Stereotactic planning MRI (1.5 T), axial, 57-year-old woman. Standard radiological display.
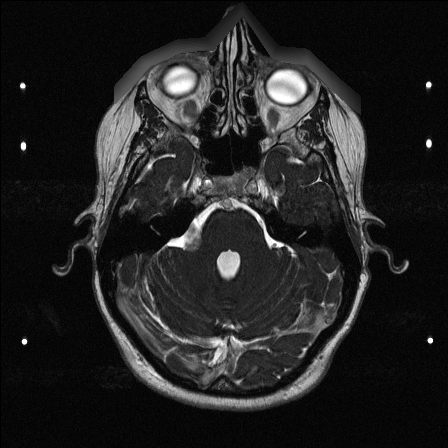
Slice 33 of 80, thin-slice T2-weighted CISS (1.5 mm spacing, numbered from below).
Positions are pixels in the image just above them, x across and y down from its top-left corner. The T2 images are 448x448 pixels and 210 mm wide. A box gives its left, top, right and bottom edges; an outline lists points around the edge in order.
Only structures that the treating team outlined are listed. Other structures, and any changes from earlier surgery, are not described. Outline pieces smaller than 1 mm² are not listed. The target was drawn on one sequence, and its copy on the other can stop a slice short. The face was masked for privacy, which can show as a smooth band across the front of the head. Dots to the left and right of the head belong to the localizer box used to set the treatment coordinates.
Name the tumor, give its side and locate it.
Vestibular schwannoma on the right, box {"x1": 185, "y1": 224, "x2": 200, "y2": 252}. On this slice it is 13 mm along its longest axis and 7.5 mm across. Its signal is lower than that of CSF on this sequence.
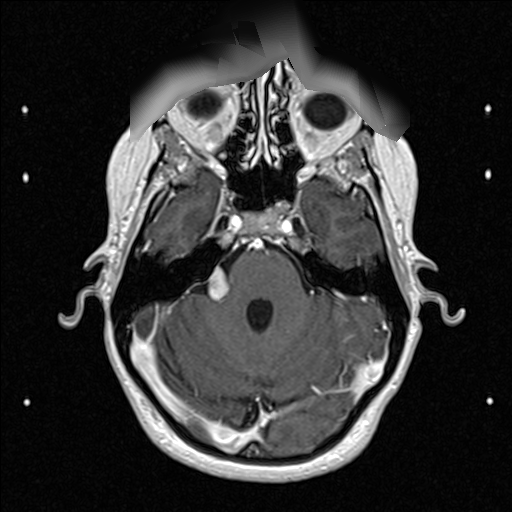
Contrast-enhanced T1-weighted image at about the same level (slice 39 of 120).
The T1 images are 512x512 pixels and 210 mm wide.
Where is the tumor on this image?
The tumor on this image: box {"x1": 209, "y1": 266, "x2": 229, "y2": 300}. On this slice it is 14 mm along its longest axis and 8.3 mm across. The lesion enhances fairly homogeneously.
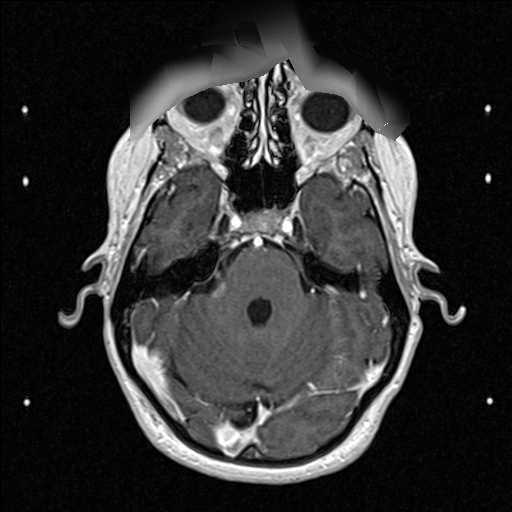
Slice 40 of 120, contrast-enhanced T1-weighted.
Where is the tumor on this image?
The tumor on this image: outline (219 272), (224 279), (225 291), (222 295), (213 299), (211 295), (218 282), (216 278). On this slice it is 11 mm along its longest axis and 5 mm across. This is the highest slice with a tumor outline.
These levels pass through the upper part of the tumor, which is 12 mm tall in all.